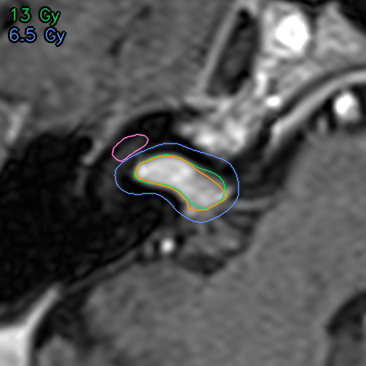
Close-up axial MR images (50 mm field) with the lines of a single-session Gamma Knife plan; 65-year-old woman, patient's left on the viewer's right.
Contrast-enhanced T1-weighted, lower part of the target.
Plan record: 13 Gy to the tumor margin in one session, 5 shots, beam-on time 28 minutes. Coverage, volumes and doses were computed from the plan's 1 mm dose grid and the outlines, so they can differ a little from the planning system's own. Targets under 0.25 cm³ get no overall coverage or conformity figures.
Orange: the target, a right vestibular schwannoma. Green: the 13 Gy prescription isodose line. Blue: the 6.5 Gy line, half the prescription. Pink: the right cochlea. On this slice about 95% of the target is inside the prescription isodose. The cochlea lies outside the 6.5 Gy line on this slice.
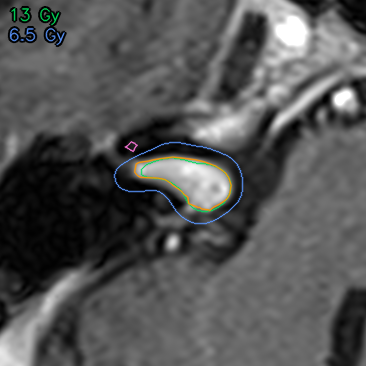
Level of the largest cross-section, contrast-enhanced T1-weighted.
On this slice about 94% of the target is inside the prescription isodose. The cochlea lies outside the 6.5 Gy line on this slice.
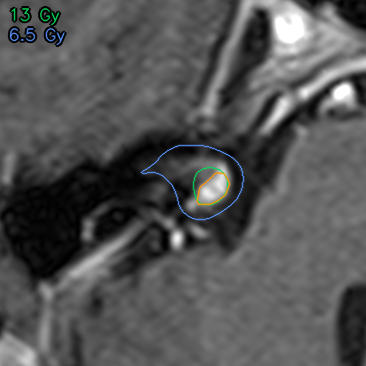
Upper level, contrast-enhanced T1-weighted.
The prescription line encloses essentially the whole target on this slice.
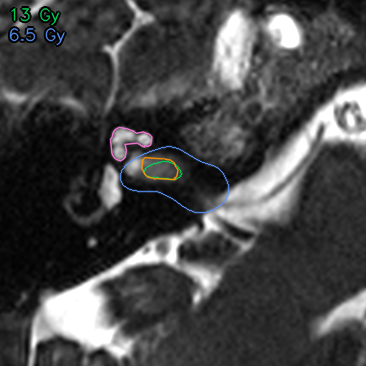
Cochlear level, CISS.
The cochlea lies outside the 6.5 Gy line on this slice.
The target volume is 0.19 cm³. The highest dose in the grid is about 23 Gy.
Over all its slices, the cochlea receives a mean dose of about 1.8 Gy and a maximum of about 6.1 Gy.